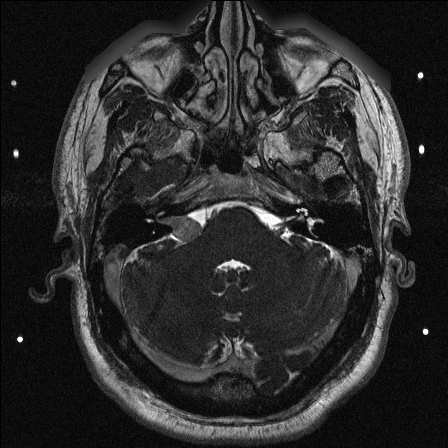
52-year-old male patient. Axial 1.5 T MRI through the skull base and posterior fossa, done to plan Gamma Knife treatment; right side of the patient on the left.
High-resolution T2-weighted (CISS), slice 29 of 80 (counted upward, 1.5 mm apart).
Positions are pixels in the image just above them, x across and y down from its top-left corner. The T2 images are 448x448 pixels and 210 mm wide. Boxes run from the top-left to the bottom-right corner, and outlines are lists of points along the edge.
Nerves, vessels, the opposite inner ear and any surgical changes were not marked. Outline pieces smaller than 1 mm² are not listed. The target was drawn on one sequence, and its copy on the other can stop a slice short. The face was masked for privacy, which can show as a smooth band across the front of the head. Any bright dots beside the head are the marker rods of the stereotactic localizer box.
On the patient's right side there is a vestibular schwannoma (acoustic neuroma): box (x1=164 y1=217 x2=201 y2=241). On this slice it is 18 mm along its longest axis and 11 mm across. Its signal is lower than that of CSF on this sequence.
The right cochlea: box (x1=158 y1=212 x2=164 y2=215).
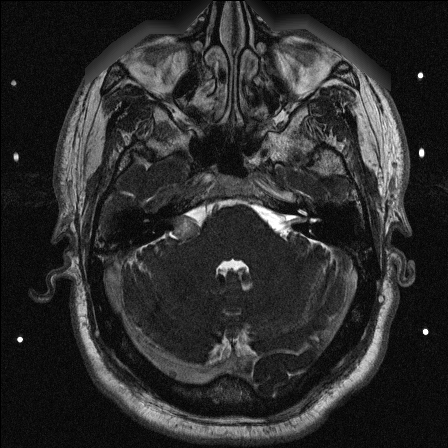
High-resolution T2-weighted (CISS), one slice higher (30/80).
The tumor on this image: box (x1=172 y1=216 x2=200 y2=242). On this slice it is 14 mm along its longest axis and 11 mm across.
These levels pass through the middle part of the tumor, which is 9 mm tall in all.
At their closest over all slices, the outlines of the tumor and the cochlea are 2 mm apart.